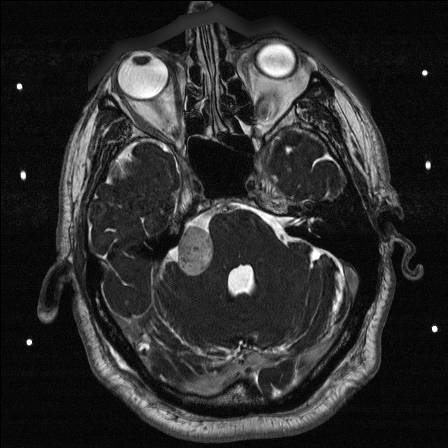
Axial MRI of the head at 1.5 T in a 58-year-old man, acquired for Gamma Knife radiosurgery planning. The patient's right is on the left of the image.
CISS image, slice 26/80 from the bottom; slice spacing 1.5 mm.
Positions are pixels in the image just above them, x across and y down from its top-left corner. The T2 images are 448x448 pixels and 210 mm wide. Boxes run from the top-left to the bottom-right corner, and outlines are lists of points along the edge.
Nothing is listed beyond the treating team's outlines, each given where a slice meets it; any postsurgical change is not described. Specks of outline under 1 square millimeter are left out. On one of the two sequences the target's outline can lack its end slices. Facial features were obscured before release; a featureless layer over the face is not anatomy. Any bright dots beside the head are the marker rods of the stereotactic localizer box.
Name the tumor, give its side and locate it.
Acoustic neuroma (vestibular schwannoma) on the right, outline (x=198, y=227), (x=205, y=231), (x=211, y=237), (x=213, y=247), (x=213, y=256), (x=205, y=271), (x=198, y=276), (x=189, y=276), (x=182, y=271), (x=179, y=267), (x=178, y=245), (x=187, y=228). On this slice it is 23 mm along its longest axis and 17 mm across. Compared with the bright fluid it appears gray.
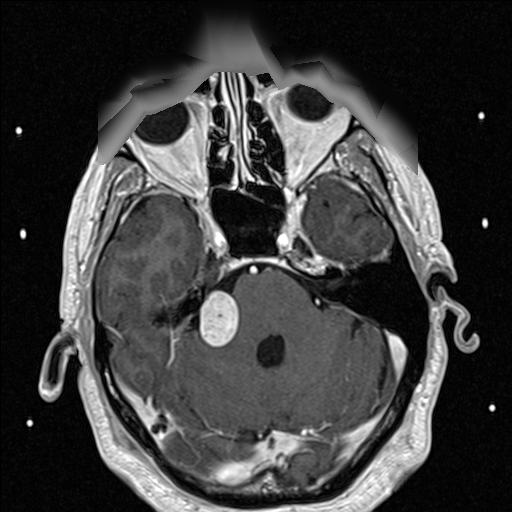
The matching contrast-enhanced T1-weighted 3D gradient-echo slice (48 of 120).
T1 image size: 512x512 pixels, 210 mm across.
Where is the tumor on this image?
The tumor on this image: outline (x=210, y=345), (x=202, y=338), (x=200, y=332), (x=200, y=310), (x=210, y=294), (x=222, y=291), (x=231, y=296), (x=236, y=303), (x=239, y=314), (x=238, y=327), (x=233, y=338), (x=225, y=345), (x=219, y=347). On this slice it is 23 mm along its longest axis and 16 mm across. It enhances strongly and fairly evenly.
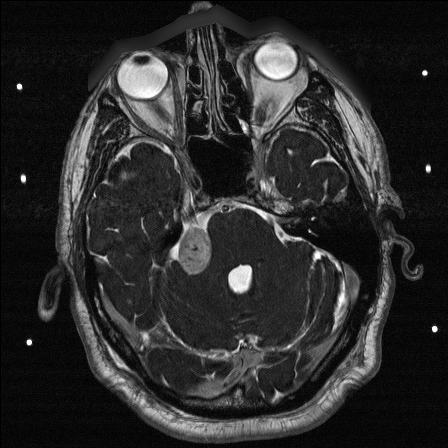
Slice 27 of 80, CISS.
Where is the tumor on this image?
The tumor on this image: outline (x=198, y=228), (x=205, y=231), (x=210, y=237), (x=212, y=246), (x=211, y=258), (x=208, y=266), (x=202, y=272), (x=196, y=275), (x=190, y=275), (x=180, y=266), (x=179, y=247), (x=187, y=231), (x=193, y=228). On this slice it is 22 mm along its longest axis and 16 mm across.
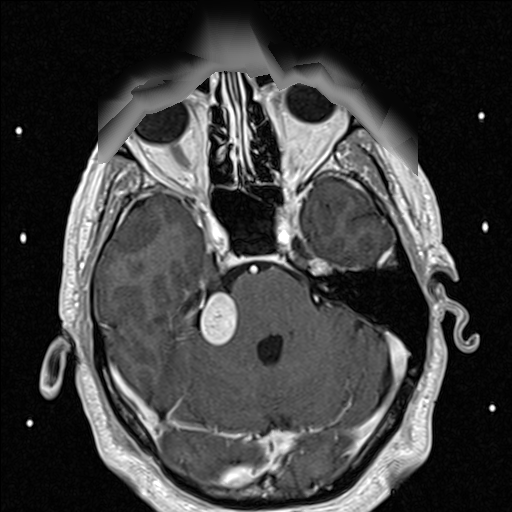
The matching contrast-enhanced T1-weighted 3D gradient-echo slice (49 of 120).
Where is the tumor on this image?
The tumor on this image: outline (x=218, y=292), (x=225, y=293), (x=233, y=299), (x=238, y=313), (x=234, y=334), (x=227, y=342), (x=220, y=346), (x=213, y=345), (x=205, y=339), (x=201, y=332), (x=200, y=323), (x=202, y=313), (x=212, y=295). On this slice it is 22 mm along its longest axis and 15 mm across. It enhances strongly and fairly evenly.
These levels pass through the upper part of a right acoustic neuroma (vestibular schwannoma) that spans 24 mm from bottom to top.